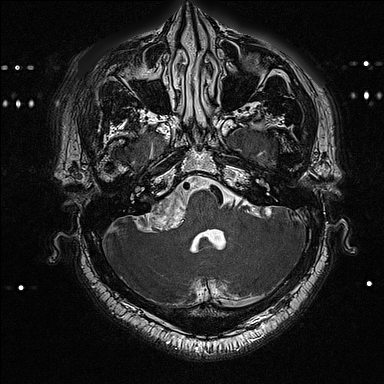
Stereotactic planning MRI (1.5 T), axial, 51-year-old man. Standard radiological display.
Thin-slice T2-weighted TSE image, slice 18/40 from the bottom; slice spacing 1.5 mm.
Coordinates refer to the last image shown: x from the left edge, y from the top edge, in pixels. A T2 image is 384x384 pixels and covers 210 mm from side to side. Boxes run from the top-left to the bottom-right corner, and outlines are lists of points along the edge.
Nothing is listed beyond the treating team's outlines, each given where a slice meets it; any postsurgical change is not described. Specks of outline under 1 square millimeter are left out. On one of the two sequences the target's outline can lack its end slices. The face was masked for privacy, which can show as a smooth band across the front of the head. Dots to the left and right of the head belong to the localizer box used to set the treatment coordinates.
Vestibular schwannoma on the right, outline (186 211), (185 215), (176 226), (168 230), (160 229), (152 226), (149 221), (150 212), (153 205), (152 204), (154 203), (154 200), (159 196), (178 198). Longest in-plane diameter 21 mm, perpendicular width 19 mm.
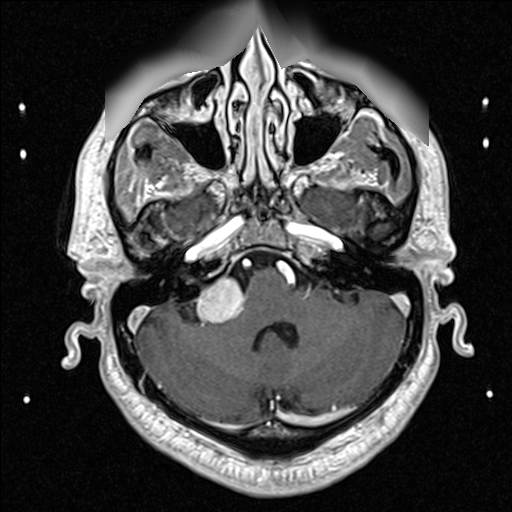
Contrast-enhanced T1-weighted image at about the same level (slice 34 of 120).
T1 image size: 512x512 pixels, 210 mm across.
Schwannoma, outline (236 283), (244 297), (243 303), (232 318), (222 323), (201 319), (197 312), (197 301), (203 292), (221 279), (231 279). Longest in-plane diameter 21 mm, perpendicular width 16 mm. It enhances strongly and fairly evenly.
This level passes through the lower part of the tumor, which is 24 mm tall in all.